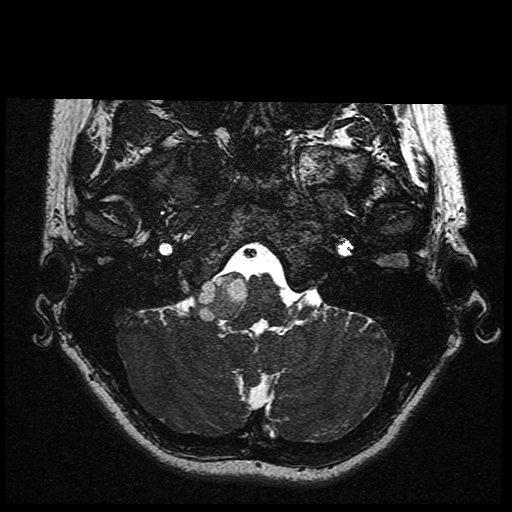
Axial 1.5 T MRI through the temporal bones and posterior fossa of a woman; standard radiological display.
FIESTA, slice 26 of 96 (counted upward, 0.4 mm apart).
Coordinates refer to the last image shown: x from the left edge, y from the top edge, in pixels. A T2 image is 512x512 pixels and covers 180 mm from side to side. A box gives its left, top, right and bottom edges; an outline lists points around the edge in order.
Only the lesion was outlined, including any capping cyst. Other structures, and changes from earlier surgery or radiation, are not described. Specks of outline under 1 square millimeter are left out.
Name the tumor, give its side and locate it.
There is a right-sided vestibular schwannoma, box {"x1": 196, "y1": 272, "x2": 247, "y2": 322}. On this slice it is 22 mm along its longest axis and 17 mm across. It is darker than the cerebrospinal fluid.
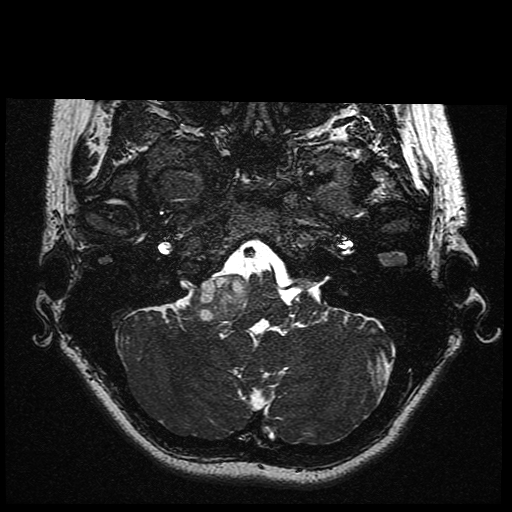
Slice 29 of 96.
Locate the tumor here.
Schwannoma, box {"x1": 191, "y1": 274, "x2": 247, "y2": 329}. On this slice it is 23 mm along its longest axis and 19 mm across. Its signal is lower than that of CSF on this sequence.
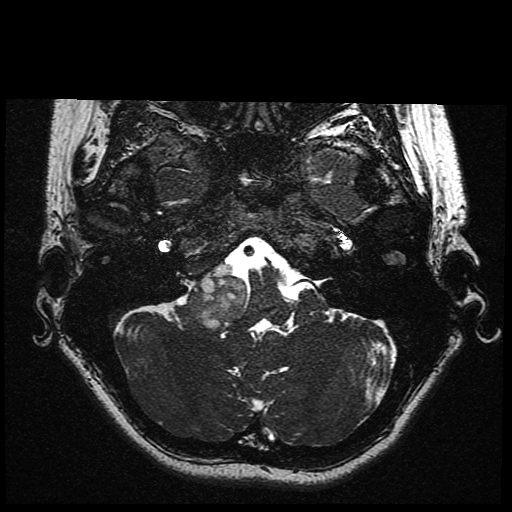
Slice 32 of 96.
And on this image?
Schwannoma, box {"x1": 188, "y1": 265, "x2": 245, "y2": 330}. On this slice it is 24 mm along its longest axis and 20 mm across.
These levels pass through the lower part of a right vestibular schwannoma that spans 33 mm from bottom to top.